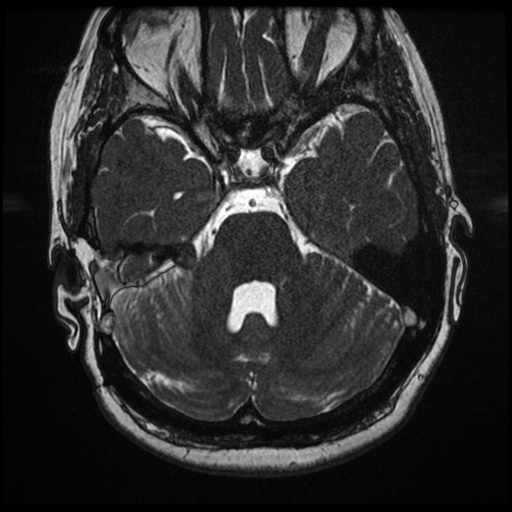
Axial MRI of the internal auditory canals at 1.5 T in a female patient, from routine clinical care. The patient's right is on the left of the image.
FIESTA, slice 76 of 116 (counted upward, 0.5 mm apart).
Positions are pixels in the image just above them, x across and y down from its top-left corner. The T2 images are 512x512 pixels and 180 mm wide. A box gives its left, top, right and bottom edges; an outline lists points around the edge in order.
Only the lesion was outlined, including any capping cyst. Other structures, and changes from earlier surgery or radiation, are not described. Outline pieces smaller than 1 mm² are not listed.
Right vestibular schwannoma: outline (185,244), (180,249), (180,251), (175,256), (172,257), (172,261), (175,262), (177,265), (183,267), (184,269), (192,269), (196,264), (197,255), (196,255), (196,252), (195,252), (195,249), (194,249), (193,245). Longest in-plane diameter 9.3 mm, perpendicular width 8.6 mm. Compared with the bright fluid it appears gray.
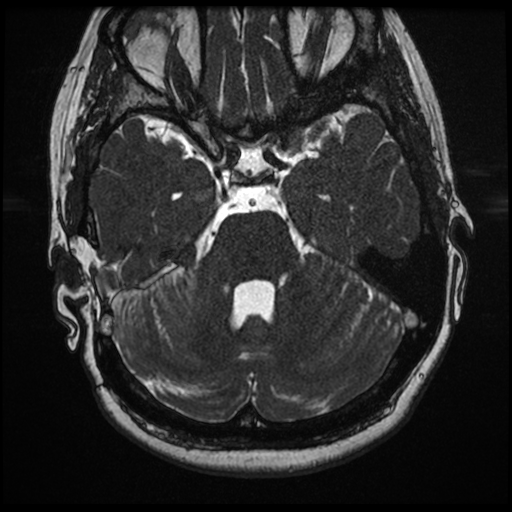
1 mm higher: slice 78/116.
Schwannoma, outline (193,244), (188,245), (178,255), (177,262), (180,266), (190,266), (193,264), (195,256), (196,256), (196,250), (195,250), (195,247). Longest in-plane diameter 8.9 mm, perpendicular width 6.1 mm. Its signal is lower than that of CSF on this sequence.
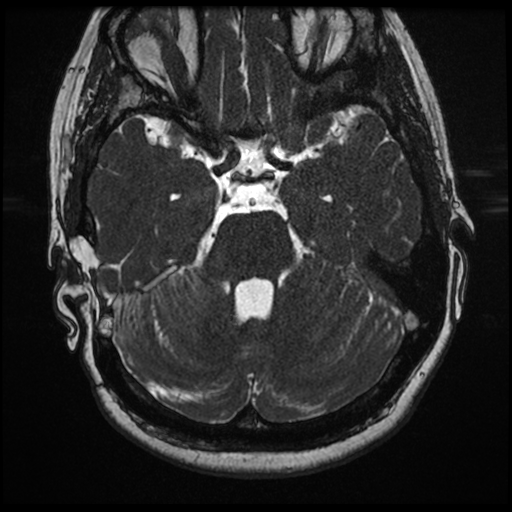
1 mm higher: slice 80/116.
Schwannoma, box (x1=183 y1=246 x2=197 y2=264). Longest in-plane diameter 7.5 mm, perpendicular width 5 mm.
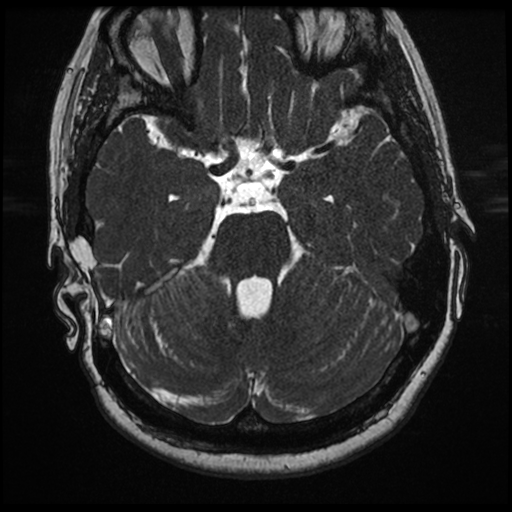
1 mm higher: slice 82/116.
Schwannoma, box (x1=190 y1=250 x2=197 y2=258). Longest in-plane diameter 3.7 mm, perpendicular width 2.5 mm. This slice clips the upper edge of the tumor.
These levels pass through the upper part of a right vestibular schwannoma that spans 18 mm from bottom to top.